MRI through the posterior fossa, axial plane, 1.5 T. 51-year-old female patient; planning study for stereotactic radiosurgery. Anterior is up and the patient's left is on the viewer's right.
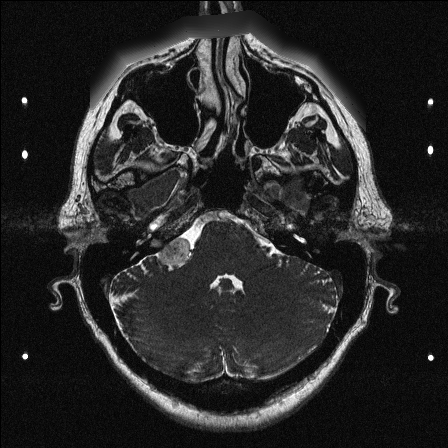
Thin-slice T2-weighted CISS, slice 33 of 80 (counted upward, 1 mm apart).
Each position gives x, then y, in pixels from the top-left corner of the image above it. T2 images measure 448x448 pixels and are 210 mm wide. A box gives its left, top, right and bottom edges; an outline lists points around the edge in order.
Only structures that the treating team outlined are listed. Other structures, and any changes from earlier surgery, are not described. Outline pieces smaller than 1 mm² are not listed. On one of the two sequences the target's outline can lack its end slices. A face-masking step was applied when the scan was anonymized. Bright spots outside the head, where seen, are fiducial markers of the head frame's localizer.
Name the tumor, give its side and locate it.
Vestibular schwannoma on the right, outline (x=189, y=242), (x=190, y=249), (x=187, y=259), (x=184, y=262), (x=176, y=265), (x=169, y=265), (x=164, y=263), (x=161, y=260), (x=160, y=254), (x=163, y=249), (x=163, y=246), (x=161, y=246), (x=158, y=244), (x=161, y=241), (x=165, y=242), (x=172, y=240), (x=177, y=238), (x=186, y=239). On this slice it is 15 mm along its longest axis and 14 mm across. Its signal is lower than that of CSF on this sequence.
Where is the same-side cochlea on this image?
Right cochlea: box x1=148, y1=234, x2=151, y2=238.
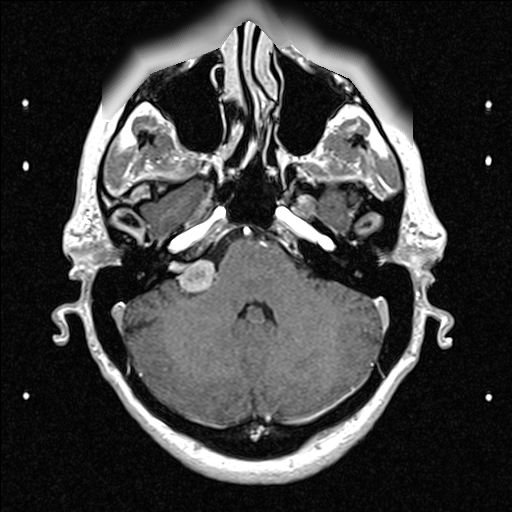
T1-weighted with contrast image at about the same level (slice 42 of 160).
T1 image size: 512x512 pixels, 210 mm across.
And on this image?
The tumor on this image: outline (x=169, y=268), (x=170, y=264), (x=173, y=262), (x=181, y=265), (x=191, y=264), (x=200, y=260), (x=210, y=262), (x=214, y=264), (x=214, y=269), (x=212, y=285), (x=209, y=289), (x=202, y=291), (x=187, y=291), (x=181, y=287), (x=179, y=279), (x=182, y=272). On this slice it is 19 mm along its longest axis and 15 mm across. The lesion enhances.
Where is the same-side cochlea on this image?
Right cochlea: box x1=162, y1=254, x2=170, y2=261.
This level passes through the lower part of a right vestibular schwannoma that spans 19 mm from bottom to top.
The shortest distance from the tumor to the cochlea, over all slices, is 1.3 mm.